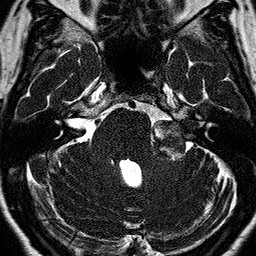
Axial MRI of the internal auditory canals at 1.5 T in a woman, from routine clinical care. The patient's right is on the left of the image.
Slice 21 of 40, T2-weighted 3D DRIVE (0.7 mm spacing, numbered from below).
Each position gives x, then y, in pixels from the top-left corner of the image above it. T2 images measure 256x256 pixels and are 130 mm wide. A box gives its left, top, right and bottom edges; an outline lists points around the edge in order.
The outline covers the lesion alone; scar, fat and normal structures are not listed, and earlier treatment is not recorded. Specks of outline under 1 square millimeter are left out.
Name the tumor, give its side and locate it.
Vestibular schwannoma on the left, outline [158,120], [154,123], [153,129], [150,132], [150,146], [153,155], [161,161], [178,163], [183,159], [185,153], [183,129], [189,128], [191,130], [200,129], [200,124], [193,120]. Longest in-plane diameter 28 mm, perpendicular width 24 mm. Compared with the bright fluid it appears gray.
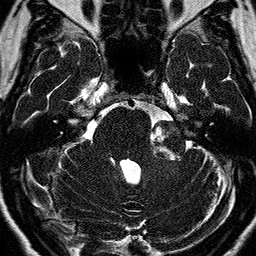
1.4 mm higher: slice 23/40.
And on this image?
The tumor on this image: outline [161,120], [154,125], [152,132], [150,132], [150,136], [148,138], [148,149], [154,158], [170,159], [180,162], [184,156], [184,141], [179,127], [176,123], [169,120]. Longest in-plane diameter 23 mm, perpendicular width 19 mm.
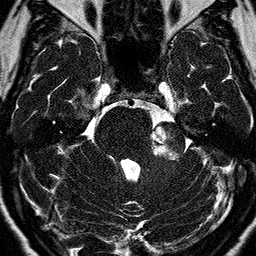
1.4 mm higher: slice 25/40.
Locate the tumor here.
The tumor on this image: outline [156,125], [150,135], [150,154], [160,157], [164,161], [181,160], [184,153], [185,140], [180,127], [168,122], [163,122]. Longest in-plane diameter 22 mm, perpendicular width 20 mm.
These levels pass through the middle part of a left vestibular schwannoma that spans 21 mm from bottom to top.